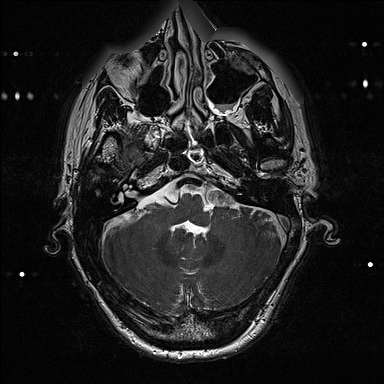
MRI through the posterior fossa, axial plane, 1.5 T. 64-year-old woman; planning study for stereotactic radiosurgery. Anterior is up and the patient's left is on the viewer's right.
T2-weighted 3D turbo spin-echo, slice 13 of 40 (counted upward, 1.5 mm apart).
FINDINGS:
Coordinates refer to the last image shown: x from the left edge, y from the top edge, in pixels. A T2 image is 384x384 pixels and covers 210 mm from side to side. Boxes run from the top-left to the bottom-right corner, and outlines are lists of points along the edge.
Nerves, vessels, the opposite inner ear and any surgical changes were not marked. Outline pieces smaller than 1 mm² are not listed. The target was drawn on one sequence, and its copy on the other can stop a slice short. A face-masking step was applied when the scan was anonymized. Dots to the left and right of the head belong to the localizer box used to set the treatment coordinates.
Vestibular schwannoma (acoustic neuroma) on the left, outline [235, 206], [234, 207], [230, 208], [219, 207], [214, 206], [207, 199], [207, 193], [210, 190], [213, 189], [223, 191], [231, 195], [235, 200]. Longest in-plane diameter 17 mm, perpendicular width 9.3 mm. Its signal is lower than that of CSF on this sequence.
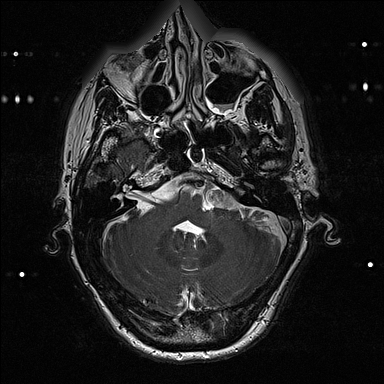
T2-weighted 3D turbo spin-echo, one slice higher (14/40).
Tumor: outline [238, 209], [234, 211], [216, 207], [207, 200], [206, 196], [207, 193], [210, 190], [217, 188], [235, 193], [240, 197], [240, 201], [238, 203], [239, 206]. Longest in-plane diameter 19 mm, perpendicular width 11 mm.
IMPRESSION:
These levels pass through the lower part of a left vestibular schwannoma (acoustic neuroma) that spans 21 mm from bottom to top.